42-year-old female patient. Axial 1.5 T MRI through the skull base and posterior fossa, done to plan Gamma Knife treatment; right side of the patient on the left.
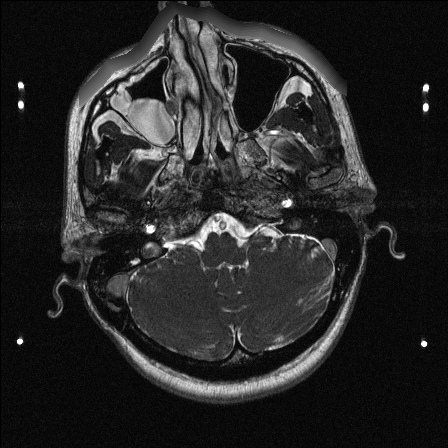
Slice 23 of 80, high-resolution T2-weighted (CISS) (1.5 mm spacing, numbered from below).
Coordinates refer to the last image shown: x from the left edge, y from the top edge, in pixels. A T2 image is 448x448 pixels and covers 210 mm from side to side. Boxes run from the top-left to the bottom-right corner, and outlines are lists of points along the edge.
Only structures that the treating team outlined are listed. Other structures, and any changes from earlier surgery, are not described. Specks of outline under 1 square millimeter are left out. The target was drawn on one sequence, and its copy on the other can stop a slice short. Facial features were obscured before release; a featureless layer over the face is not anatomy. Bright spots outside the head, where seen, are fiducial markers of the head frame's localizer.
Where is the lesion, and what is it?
Vestibular schwannoma on the left, box (x1=256 y1=237 x2=266 y2=242). It measures 4.7 x 2.5 mm on this slice (longest diameter and the width at right angles to it).
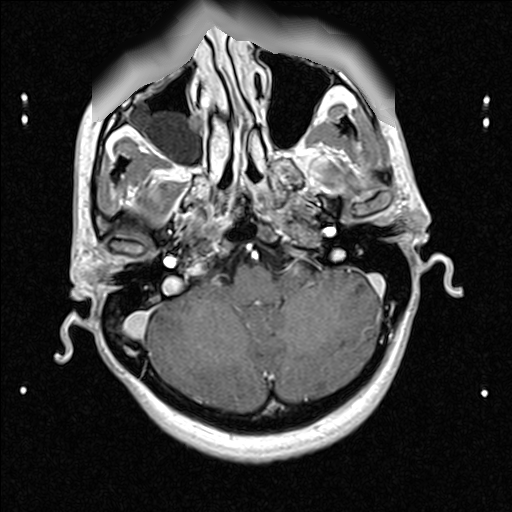
The matching contrast-enhanced T1-weighted 3D gradient-echo slice (33 of 120).
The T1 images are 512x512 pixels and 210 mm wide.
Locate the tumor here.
Tumor: box (x1=293 y1=264 x2=304 y2=276). It measures 5.4 x 4.1 mm on this slice (longest diameter and the width at right angles to it). This is the lowest slice with a tumor outline.
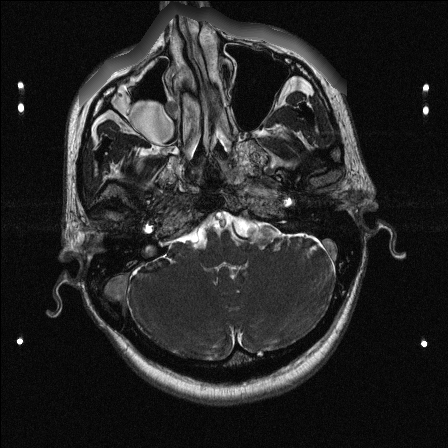
Next slice up, high-resolution T2-weighted (CISS) (24 of 80).
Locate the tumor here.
Tumor: box (x1=248 y1=226 x2=272 y2=243). It measures 11 x 8.4 mm on this slice (longest diameter and the width at right angles to it). It is darker than the cerebrospinal fluid.
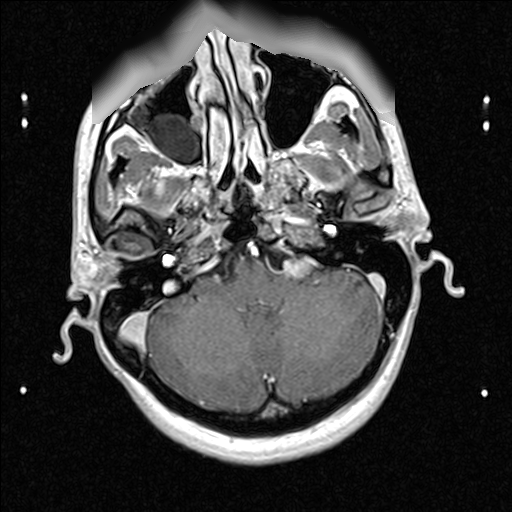
The matching contrast-enhanced T1-weighted 3D gradient-echo slice (34 of 120).
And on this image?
Tumor: box (x1=283 y1=259 x2=311 y2=278). It measures 11 x 8.5 mm on this slice (longest diameter and the width at right angles to it). It is bright after contrast.
These levels pass through the lower part of the tumor, which is 15 mm tall in all.